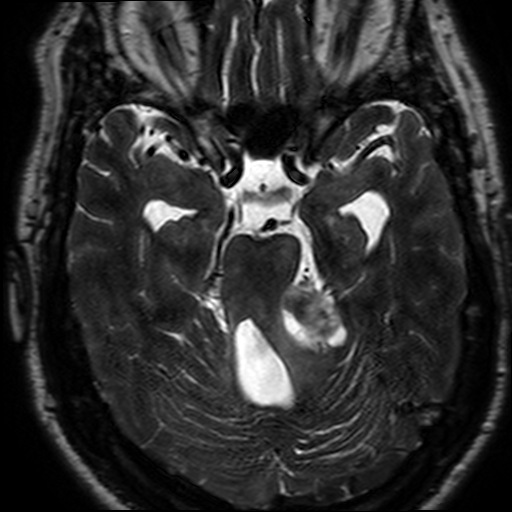
Routine MRI of the internal auditory meatuses and cerebellopontine angles, axial plane, 3 T, man. The patient's left is on the viewer's right. The slices are somewhat oblique; heights and depths follow the stack.
T2-weighted, slice 47 of 60 (counted upward, 0.8 mm apart).
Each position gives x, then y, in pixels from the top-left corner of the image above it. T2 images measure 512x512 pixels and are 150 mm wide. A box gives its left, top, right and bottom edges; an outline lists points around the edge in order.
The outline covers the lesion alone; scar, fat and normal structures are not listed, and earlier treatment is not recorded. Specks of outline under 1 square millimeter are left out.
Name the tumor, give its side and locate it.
On the patient's left side there is a vestibular schwannoma: outline (314, 275), (295, 281), (285, 288), (285, 324), (295, 346), (305, 347), (312, 353), (323, 353), (332, 348), (341, 348), (345, 343), (347, 330), (332, 290), (323, 279). On this slice it is 24 mm along its longest axis and 19 mm across.
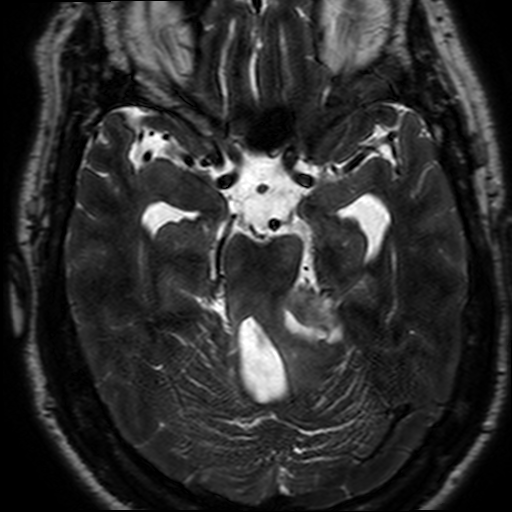
Slice 49 of 60, 1.5 mm higher.
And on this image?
Tumor: outline (289, 289), (284, 311), (284, 325), (291, 337), (297, 342), (314, 345), (341, 343), (344, 339), (344, 328), (338, 317), (337, 305), (332, 295), (318, 293), (315, 290). On this slice it is 22 mm along its longest axis and 17 mm across.
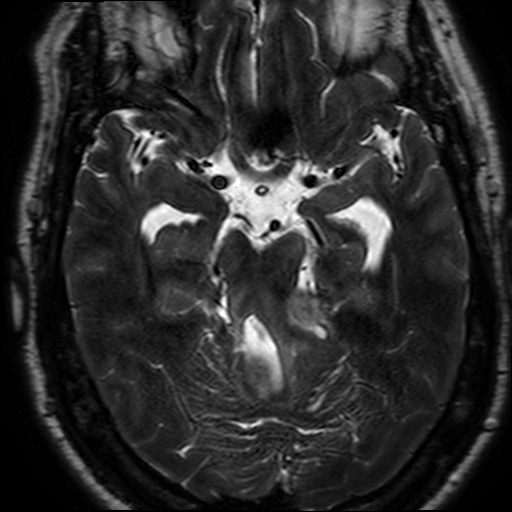
Slice 51 of 60, 1.5 mm higher.
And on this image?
Tumor: outline (291, 293), (286, 304), (286, 321), (288, 326), (307, 332), (315, 339), (327, 340), (331, 338), (334, 334), (334, 328), (329, 321), (326, 304), (310, 294). On this slice it is 18 mm along its longest axis and 13 mm across. Its signal is lower than that of CSF on this sequence.
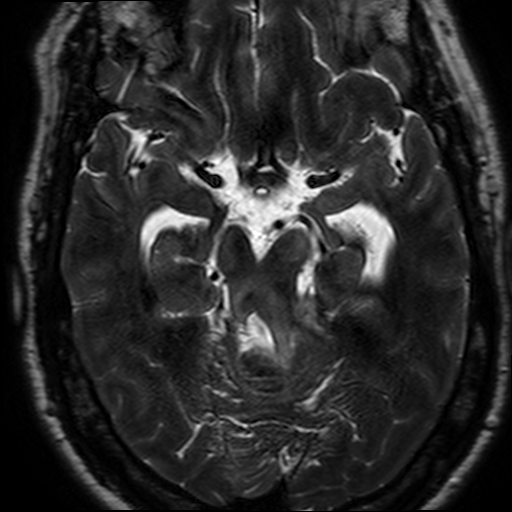
Slice 53 of 60, 1.5 mm higher.
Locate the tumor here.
Tumor: outline (298, 299), (292, 306), (292, 316), (297, 324), (300, 325), (305, 331), (317, 334), (319, 336), (325, 335), (327, 333), (327, 328), (320, 323), (318, 319), (317, 303), (314, 301), (314, 299), (308, 299), (306, 297), (301, 297), (300, 299). On this slice it is 13 mm along its longest axis and 8.3 mm across. It is darker than the cerebrospinal fluid.
These levels pass through the upper part of the tumor, which is 33 mm tall in all.